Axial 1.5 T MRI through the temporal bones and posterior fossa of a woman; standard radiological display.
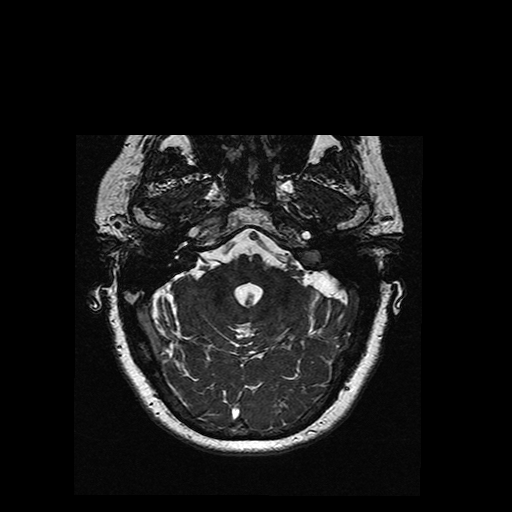
FIESTA image, slice 60/144 from the bottom; slice spacing 0.4 mm.
FINDINGS:
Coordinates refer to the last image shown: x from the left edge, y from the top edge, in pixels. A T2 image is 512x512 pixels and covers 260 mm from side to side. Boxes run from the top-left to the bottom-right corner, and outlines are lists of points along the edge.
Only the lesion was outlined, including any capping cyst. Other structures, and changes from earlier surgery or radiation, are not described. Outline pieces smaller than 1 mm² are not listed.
Left vestibular schwannoma: box x1=288, y1=255, x2=296, y2=263. It measures 5 x 4.4 mm on this slice (longest diameter and the width at right angles to it).
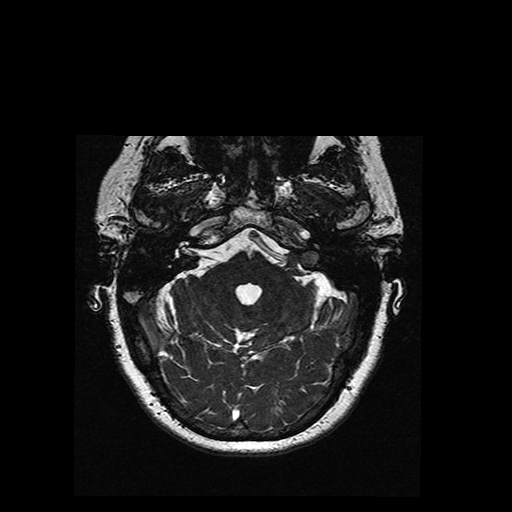
1.2 mm higher: slice 63/144.
Schwannoma, box x1=287, y1=253, x2=298, y2=267. It measures 8.6 x 7.3 mm on this slice (longest diameter and the width at right angles to it). Its signal is lower than that of CSF on this sequence.
Summary:
These levels pass through the lower part of a left vestibular schwannoma that spans 9.6 mm from bottom to top.